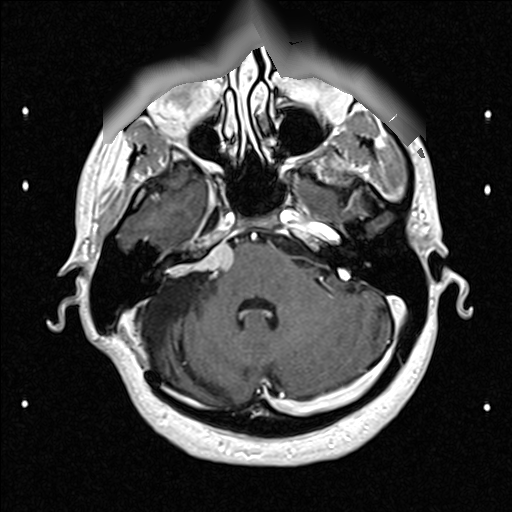
MRI through the posterior fossa, axial plane, 1.5 T. 45-year-old female patient; planning study for stereotactic radiosurgery. Anterior is up and the patient's left is on the viewer's right.
T1-weighted with contrast, slice 39 of 120 (counted upward, 1.5 mm apart).
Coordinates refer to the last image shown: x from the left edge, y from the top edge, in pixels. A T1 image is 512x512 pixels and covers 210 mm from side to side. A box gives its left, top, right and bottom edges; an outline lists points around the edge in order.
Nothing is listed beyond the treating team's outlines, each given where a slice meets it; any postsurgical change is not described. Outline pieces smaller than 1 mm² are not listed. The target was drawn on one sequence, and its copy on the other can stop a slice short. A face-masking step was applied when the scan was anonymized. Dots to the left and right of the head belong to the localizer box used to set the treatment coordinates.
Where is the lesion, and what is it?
Right acoustic neuroma (vestibular schwannoma): outline (234, 253), (231, 268), (227, 272), (219, 268), (217, 269), (219, 271), (216, 278), (210, 278), (214, 273), (208, 270), (204, 271), (192, 271), (176, 278), (165, 272), (168, 268), (178, 265), (199, 262), (220, 243), (229, 245). Longest in-plane diameter 30 mm, perpendicular width 13 mm. Enhancement is strong and mostly uniform.
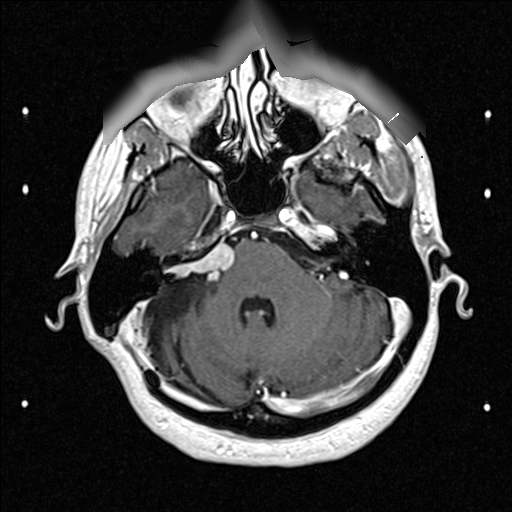
Next slice up, T1-weighted with contrast (40 of 120).
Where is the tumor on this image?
Tumor: outline (235, 253), (233, 264), (226, 271), (220, 272), (217, 281), (208, 281), (207, 272), (190, 273), (187, 276), (178, 278), (175, 273), (164, 273), (164, 270), (173, 266), (201, 259), (220, 242), (230, 247). Longest in-plane diameter 30 mm, perpendicular width 15 mm. The lesion enhances.
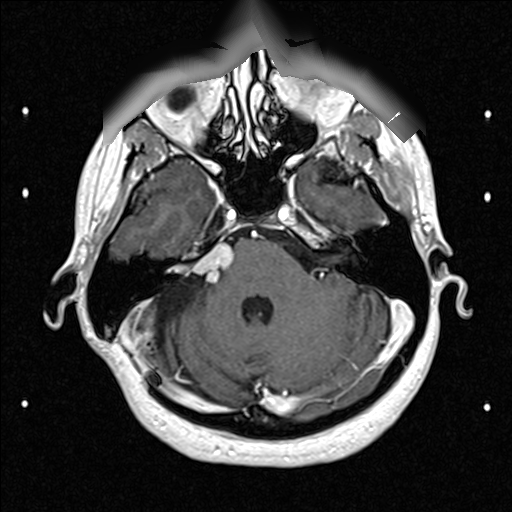
Next slice up, T1-weighted with contrast (41 of 120).
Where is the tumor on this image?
Tumor: outline (235, 254), (233, 261), (229, 269), (225, 270), (221, 267), (218, 268), (219, 278), (215, 281), (207, 281), (205, 273), (202, 275), (193, 272), (187, 276), (182, 273), (167, 272), (168, 269), (176, 265), (194, 265), (219, 243), (227, 244). Longest in-plane diameter 29 mm, perpendicular width 15 mm.
The tumor is at its widest on T1 slice 40: 30 x 15 mm. Over all slices it is 20 mm tall, with a volume of 1.8 cm³.